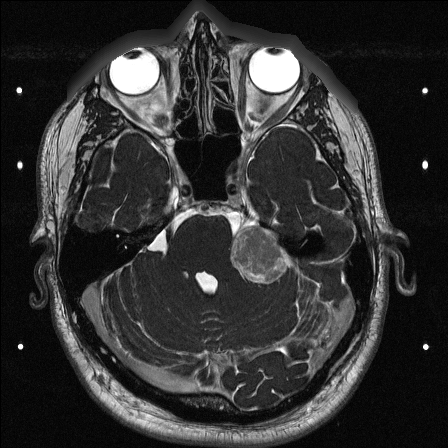
Axial MRI of the head at 1.5 T in a 51-year-old male patient, acquired for Gamma Knife radiosurgery planning. The patient's right is on the left of the image.
Thin-slice T2-weighted CISS, slice 40 of 80 (counted upward, 1.5 mm apart).
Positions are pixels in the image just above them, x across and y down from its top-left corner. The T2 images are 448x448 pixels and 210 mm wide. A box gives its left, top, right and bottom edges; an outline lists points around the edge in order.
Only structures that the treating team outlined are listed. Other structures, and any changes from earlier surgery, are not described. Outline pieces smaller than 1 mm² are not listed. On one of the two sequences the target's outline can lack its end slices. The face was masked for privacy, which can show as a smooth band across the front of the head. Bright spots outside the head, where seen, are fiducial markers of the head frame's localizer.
There is a left-sided vestibular schwannoma, outline (x=283, y=274), (x=272, y=282), (x=263, y=284), (x=248, y=280), (x=238, y=272), (x=230, y=260), (x=233, y=241), (x=238, y=232), (x=248, y=226), (x=257, y=226), (x=274, y=232), (x=286, y=263). On this slice it is 29 mm along its longest axis and 25 mm across. Its signal is lower than that of CSF on this sequence.
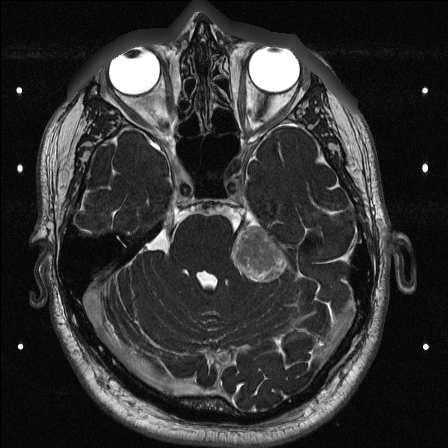
Thin-slice T2-weighted CISS, one slice higher (41/80).
The tumor on this image: outline (x=279, y=276), (x=267, y=282), (x=253, y=281), (x=234, y=264), (x=231, y=258), (x=237, y=235), (x=244, y=229), (x=254, y=226), (x=264, y=228), (x=279, y=245), (x=285, y=263), (x=284, y=270). On this slice it is 28 mm along its longest axis and 22 mm across. Its signal is lower than that of CSF on this sequence.
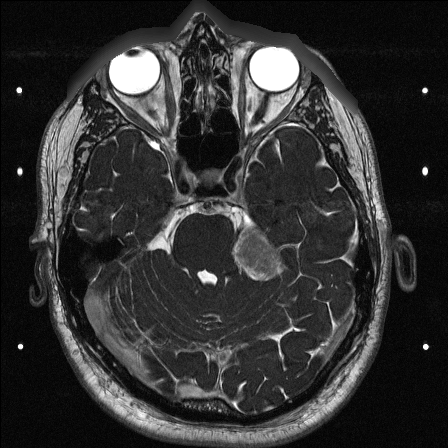
Thin-slice T2-weighted CISS, one slice higher (42/80).
The tumor on this image: outline (x=279, y=274), (x=266, y=280), (x=256, y=280), (x=248, y=276), (x=232, y=257), (x=233, y=251), (x=238, y=235), (x=243, y=230), (x=257, y=227), (x=264, y=232), (x=280, y=253), (x=283, y=268). On this slice it is 27 mm along its longest axis and 20 mm across. Compared with the bright fluid it appears gray.
These levels pass through the upper part of the tumor, which is 26 mm tall in all.